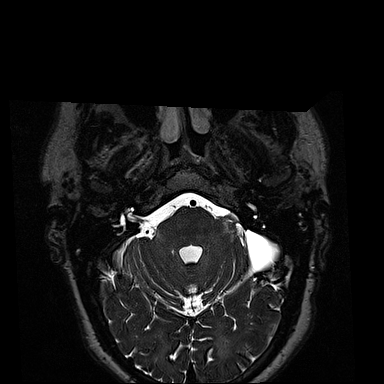
Axial 3 T MRI through the temporal bones and posterior fossa of a male patient; standard radiological display.
Slice 20 of 56, high-resolution T2-weighted (SPACE) (0.6 mm spacing, numbered from below).
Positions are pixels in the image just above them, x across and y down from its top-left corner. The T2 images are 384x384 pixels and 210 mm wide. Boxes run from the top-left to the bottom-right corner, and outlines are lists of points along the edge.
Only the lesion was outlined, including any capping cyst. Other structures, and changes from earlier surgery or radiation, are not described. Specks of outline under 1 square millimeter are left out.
Vestibular schwannoma on the left, outline (221 217), (223 223), (226 220), (233 221), (232 223), (229 223), (230 231), (234 231), (236 229), (237 219), (232 213), (229 213), (228 215). It measures 10 x 8.3 mm on this slice (longest diameter and the width at right angles to it). Compared with the bright fluid it appears gray.
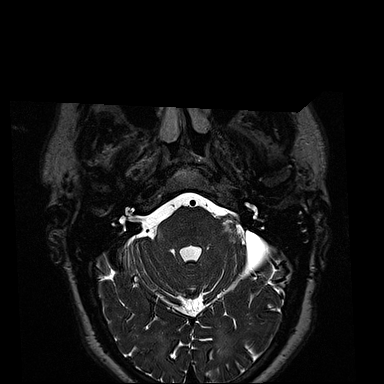
1.1 mm higher: slice 22/56.
Tumor: outline (221 217), (220 220), (222 220), (222 221), (232 220), (233 222), (229 224), (230 225), (229 229), (231 231), (237 231), (236 230), (237 222), (235 221), (235 219), (232 216), (227 215), (227 216). It measures 12 x 6.4 mm on this slice (longest diameter and the width at right angles to it).
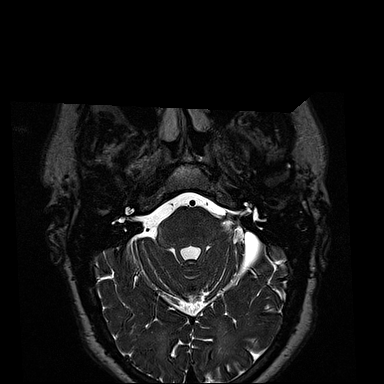
1.1 mm higher: slice 24/56.
Tumor: outline (226 213), (221 218), (221 221), (225 222), (226 220), (232 220), (234 223), (231 225), (231 230), (235 231), (239 226), (240 216), (237 217), (232 214). It measures 11 x 10 mm on this slice (longest diameter and the width at right angles to it). Compared with the bright fluid it appears gray.
These levels pass through the middle part of the tumor, which is 14 mm tall in all.